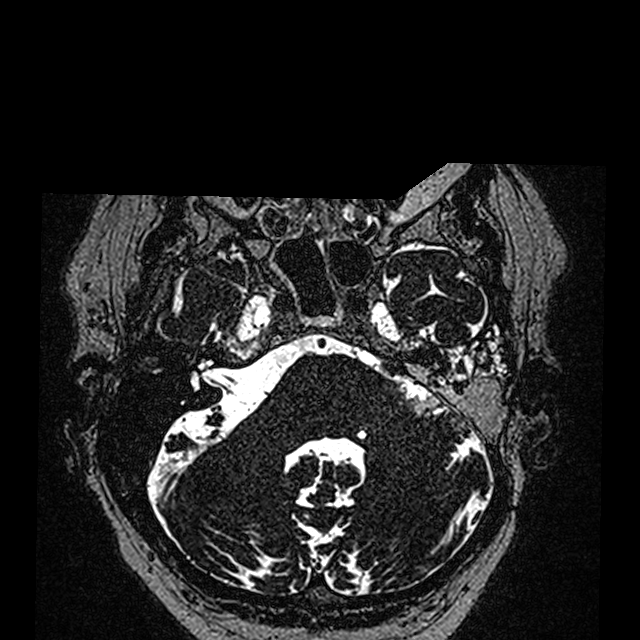
Routine MRI of the internal auditory meatuses and cerebellopontine angles, axial plane, 1.5 T, male patient. The patient's left is on the viewer's right. The slices are somewhat oblique; heights and depths follow the stack.
Heavily T2-weighted image, slice 57/88 from the bottom; slice spacing 0.6 mm.
Findings:
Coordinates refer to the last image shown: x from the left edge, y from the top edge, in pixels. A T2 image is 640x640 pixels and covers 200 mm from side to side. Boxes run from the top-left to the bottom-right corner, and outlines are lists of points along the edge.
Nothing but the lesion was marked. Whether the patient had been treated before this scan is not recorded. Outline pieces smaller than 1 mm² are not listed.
Left vestibular schwannoma: outline (381,360), (383,369), (387,373), (391,374), (392,376), (401,376), (401,375), (404,375), (407,372), (407,367), (403,363), (394,363), (394,362), (388,362), (385,360). Longest in-plane diameter 8.9 mm, perpendicular width 5.1 mm.
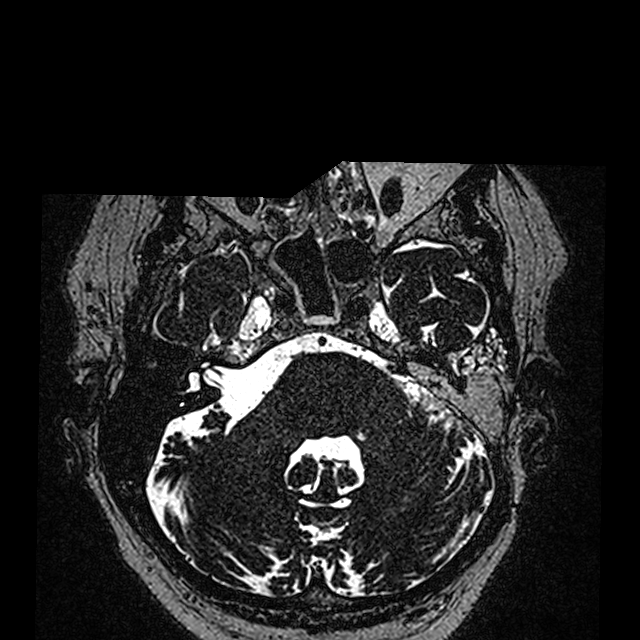
Slice 59 of 88.
Tumor: box (x1=388 y1=362 x2=408 y2=375). Longest in-plane diameter 6.4 mm, perpendicular width 4.6 mm.
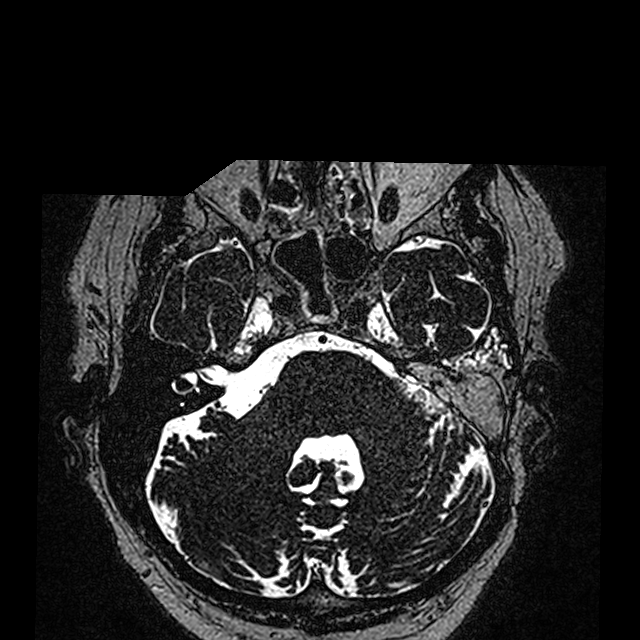
Slice 61 of 88.
Tumor: box (x1=394 y1=362 x2=410 y2=376). Longest in-plane diameter 5.8 mm, perpendicular width 4 mm.
Impression:
These levels pass through most of a left vestibular schwannoma that spans 4.2 mm from bottom to top.